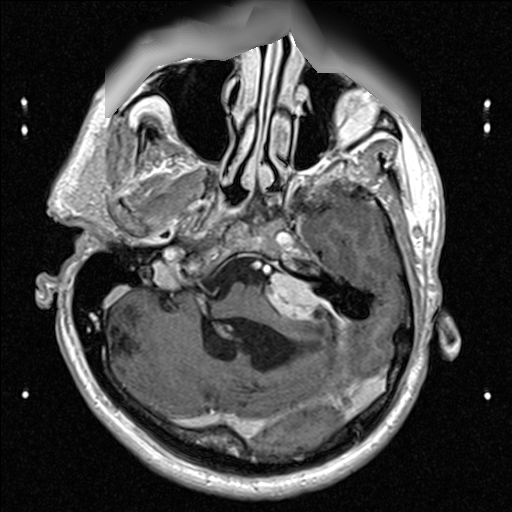
Stereotactic planning MRI (1.5 T), axial, 71-year-old male patient. Standard radiological display.
T1-weighted with contrast, slice 30 of 120 (counted upward, 1.5 mm apart).
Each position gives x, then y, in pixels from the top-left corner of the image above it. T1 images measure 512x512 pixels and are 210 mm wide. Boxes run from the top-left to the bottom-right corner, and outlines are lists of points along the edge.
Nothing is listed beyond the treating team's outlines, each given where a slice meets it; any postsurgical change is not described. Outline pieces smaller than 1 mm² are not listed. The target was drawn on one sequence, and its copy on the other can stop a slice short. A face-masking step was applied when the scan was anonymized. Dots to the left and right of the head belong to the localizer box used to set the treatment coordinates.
On the patient's left side there is a vestibular schwannoma: outline (321 306), (310 321), (298 320), (283 315), (269 304), (266 296), (267 283), (271 275), (276 272), (282 272), (307 282), (312 292), (322 299). It measures 24 x 18 mm on this slice (longest diameter and the width at right angles to it). The lesion enhances.
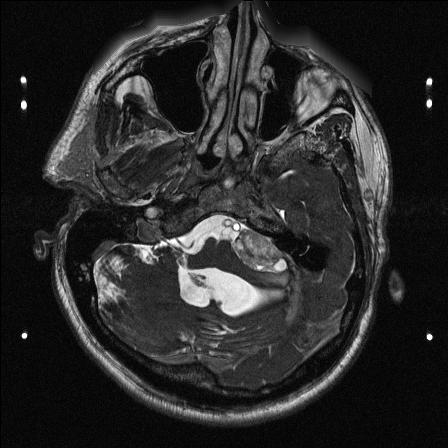
CISS image at about the same level (slice 23 of 80).
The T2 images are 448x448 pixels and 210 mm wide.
Tumor: outline (283 259), (273 271), (263 271), (251 267), (238 257), (235 250), (236 239), (239 233), (244 228), (250 229), (271 238), (276 246), (284 253). It measures 24 x 18 mm on this slice (longest diameter and the width at right angles to it). Compared with the bright fluid it appears gray.
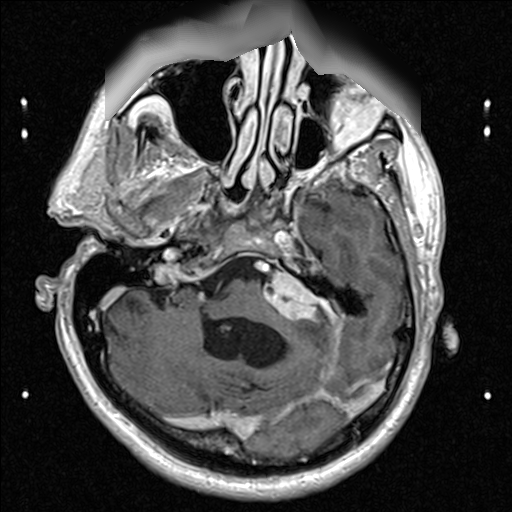
T1-weighted with contrast, one slice higher (31/120).
Tumor: outline (263 290), (276 271), (283 268), (320 300), (317 311), (308 318), (286 318), (267 304), (263 296). It measures 24 x 18 mm on this slice (longest diameter and the width at right angles to it).
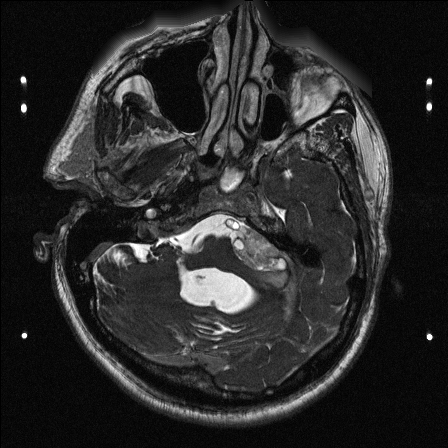
CISS image at about the same level (slice 24 of 80).
Tumor: outline (280 262), (275 267), (269 270), (253 269), (236 257), (232 250), (232 244), (243 228), (250 225), (280 250), (282 254). It measures 24 x 19 mm on this slice (longest diameter and the width at right angles to it).
These levels pass through the middle part of a left vestibular schwannoma that spans 27 mm from bottom to top.